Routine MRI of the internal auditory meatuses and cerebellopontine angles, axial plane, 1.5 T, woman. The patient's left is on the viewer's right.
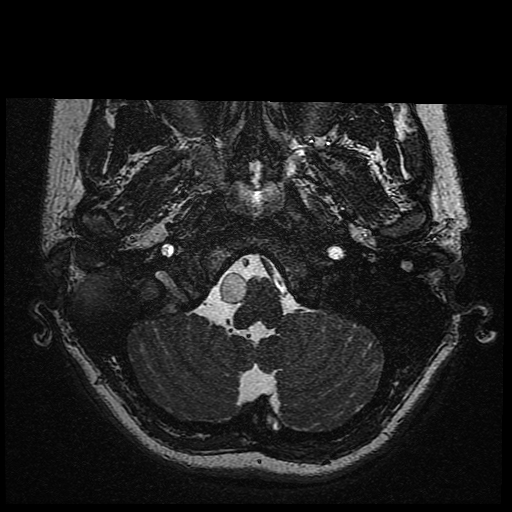
Heavily T2-weighted 3D FIESTA, slice 13 of 96 (counted upward, 0.4 mm apart).
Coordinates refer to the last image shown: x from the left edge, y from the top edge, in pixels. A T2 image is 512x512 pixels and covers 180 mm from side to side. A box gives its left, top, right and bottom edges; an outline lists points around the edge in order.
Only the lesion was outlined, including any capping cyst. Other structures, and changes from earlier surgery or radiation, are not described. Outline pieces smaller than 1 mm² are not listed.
On the patient's right side there is an acoustic neuroma (vestibular schwannoma): outline (223 276), (222 283), (221 283), (221 299), (224 300), (227 304), (243 304), (248 293), (248 285), (244 280), (244 276), (239 274), (227 274), (226 276). On this slice it is 12 mm along its longest axis and 11 mm across. Its signal is lower than that of CSF on this sequence.
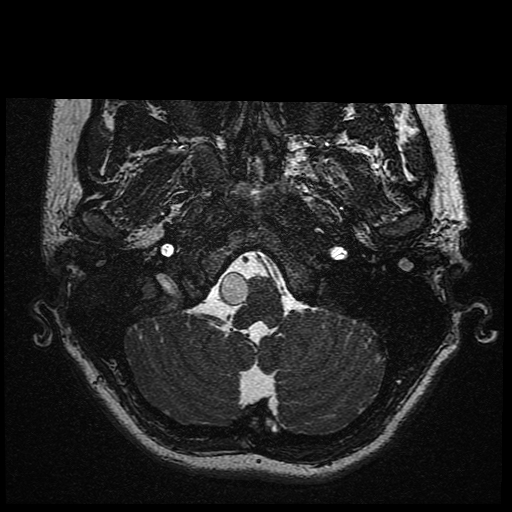
Slice 16 of 96.
The tumor on this image: outline (227 273), (227 275), (222 279), (222 282), (220 284), (221 299), (226 305), (243 304), (246 298), (248 297), (247 282), (245 281), (243 276), (241 276), (239 273). On this slice it is 12 mm along its longest axis and 11 mm across. Compared with the bright fluid it appears gray.
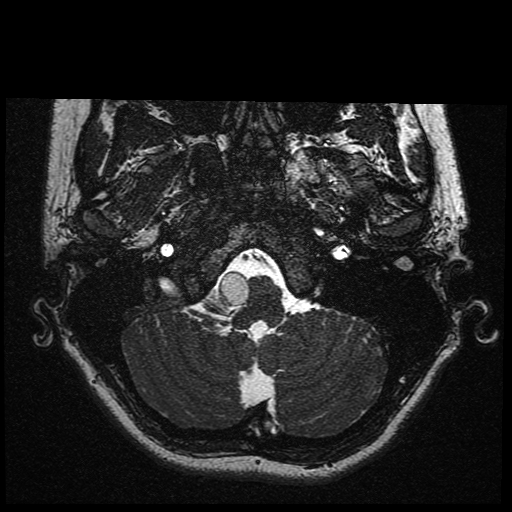
Slice 19 of 96.
The tumor on this image: outline (227 273), (222 278), (220 284), (220 300), (222 301), (222 304), (245 305), (249 300), (249 287), (247 284), (247 280), (241 273). On this slice it is 13 mm along its longest axis and 12 mm across. Its signal is lower than that of CSF on this sequence.
These levels pass through the lower part of the tumor, which is 33 mm tall in all.